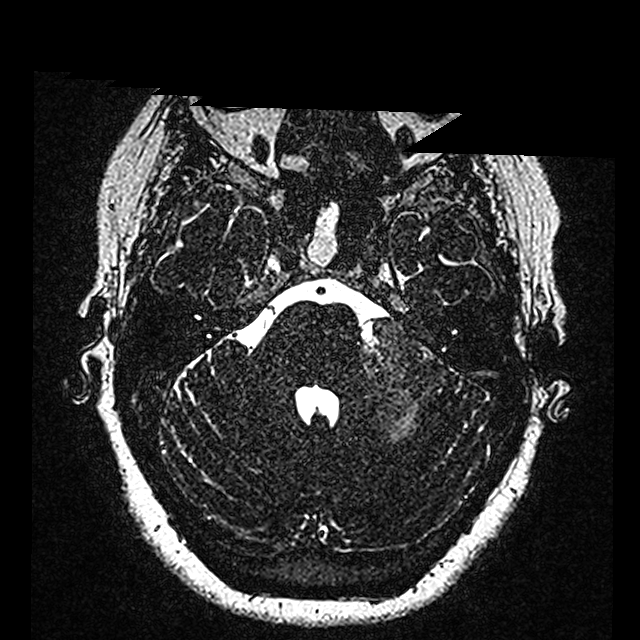
Axial 1.5 T MRI through the temporal bones and posterior fossa of a female patient; standard radiological display.
Slice 45 of 72, heavily T2-weighted (0.6 mm spacing, numbered from below).
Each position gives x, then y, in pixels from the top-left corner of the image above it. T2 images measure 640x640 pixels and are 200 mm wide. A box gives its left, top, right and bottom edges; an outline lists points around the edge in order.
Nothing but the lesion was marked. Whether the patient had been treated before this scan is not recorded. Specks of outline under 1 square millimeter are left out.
Left vestibular schwannoma: outline (372, 318), (360, 327), (357, 338), (360, 360), (369, 380), (383, 389), (406, 385), (414, 379), (421, 367), (422, 343), (429, 336), (429, 329), (410, 319). On this slice it is 25 mm along its longest axis and 23 mm across. It is darker than the cerebrospinal fluid.
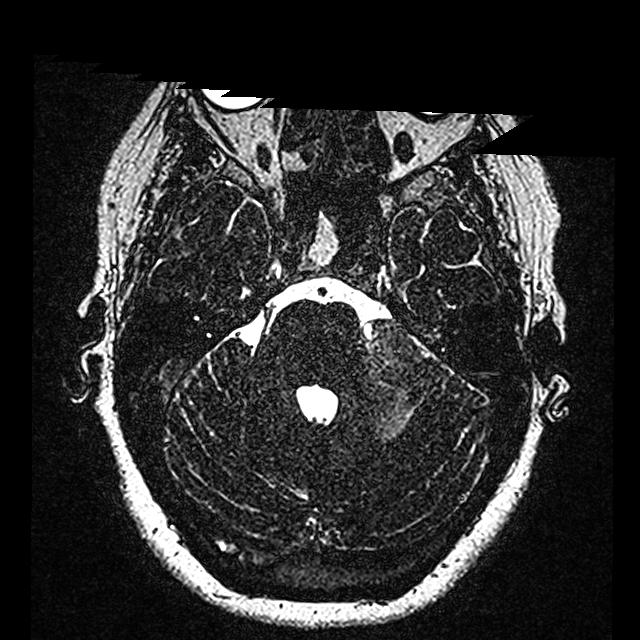
1.2 mm higher: slice 47/72.
Tumor: outline (367, 321), (359, 330), (357, 351), (368, 375), (381, 384), (397, 384), (413, 375), (421, 365), (423, 355), (404, 325), (383, 318). On this slice it is 22 mm along its longest axis and 19 mm across.
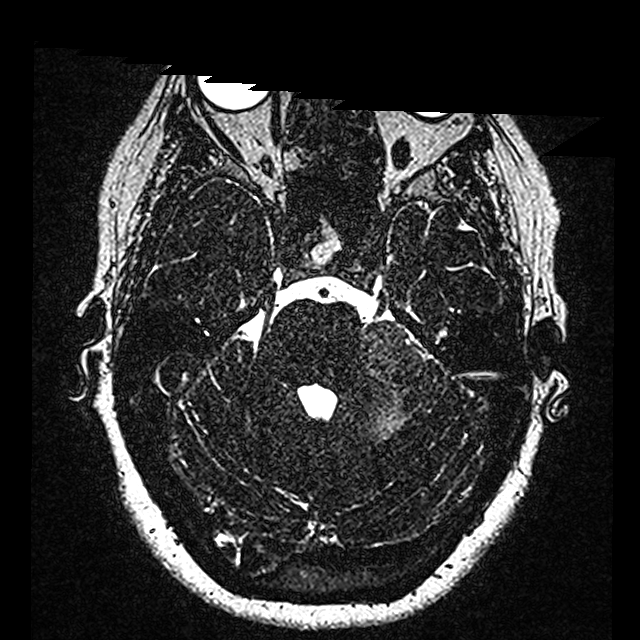
1.2 mm higher: slice 49/72.
Tumor: outline (368, 322), (360, 328), (358, 360), (364, 373), (376, 382), (400, 389), (418, 379), (425, 369), (425, 361), (405, 331), (384, 318). On this slice it is 24 mm along its longest axis and 19 mm across.
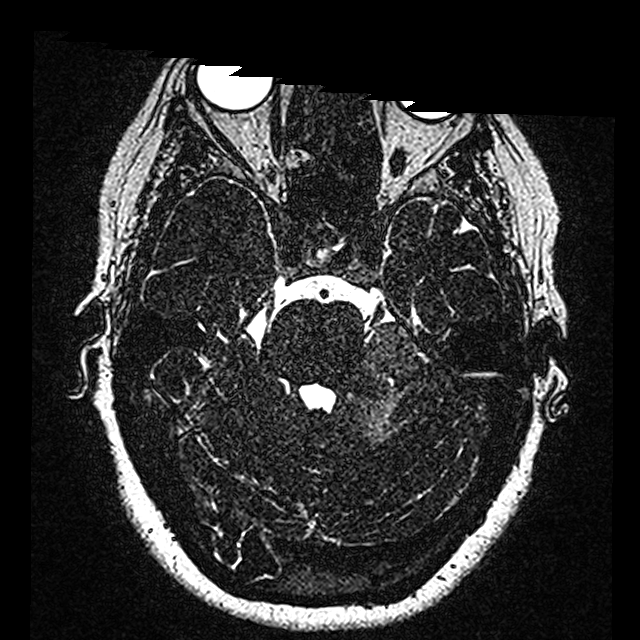
1.2 mm higher: slice 51/72.
Tumor: outline (374, 326), (364, 334), (362, 344), (364, 371), (375, 381), (403, 382), (415, 374), (421, 363), (421, 349), (409, 336), (408, 331), (398, 324). On this slice it is 20 mm along its longest axis and 19 mm across.
These levels pass through the upper part of the tumor, which is 19 mm tall in all.